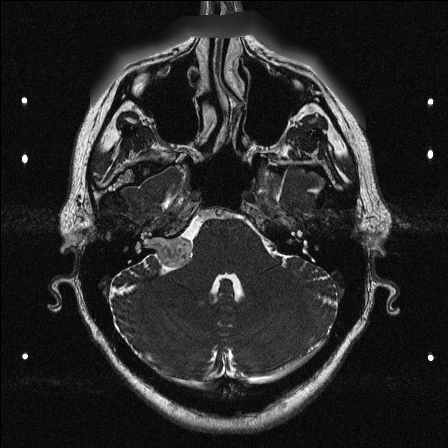
Stereotactic planning MRI (1.5 T), axial, 51-year-old female patient. Standard radiological display.
Heavily T2-weighted 3D CISS, slice 35 of 80 (counted upward, 1 mm apart).
FINDINGS:
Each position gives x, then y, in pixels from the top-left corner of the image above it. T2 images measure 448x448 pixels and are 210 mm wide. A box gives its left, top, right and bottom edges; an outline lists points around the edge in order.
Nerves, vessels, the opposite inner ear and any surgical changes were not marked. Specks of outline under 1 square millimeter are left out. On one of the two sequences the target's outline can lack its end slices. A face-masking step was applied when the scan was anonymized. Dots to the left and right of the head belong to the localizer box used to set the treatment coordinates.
Right vestibular schwannoma (acoustic neuroma): box (x1=146 y1=237 x2=193 y2=268). Longest in-plane diameter 22 mm, perpendicular width 16 mm. Compared with the bright fluid it appears gray.
The right cochlea: box (x1=141 y1=232 x2=152 y2=240).
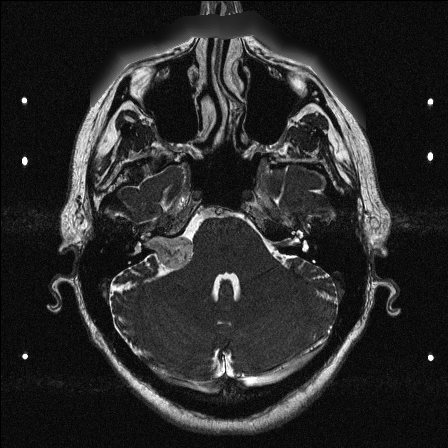
Heavily T2-weighted 3D CISS, one slice higher (36/80).
Schwannoma, box (x1=145 y1=236 x2=193 y2=269). Longest in-plane diameter 23 mm, perpendicular width 16 mm. Compared with the bright fluid it appears gray.
The right cochlea: box (x1=141 y1=232 x2=151 y2=239).
Impression:
These levels pass through the lower part of a right vestibular schwannoma (acoustic neuroma) that spans 19 mm from bottom to top.
At their closest over all slices, the outlines of the tumor and the cochlea are 1.3 mm apart.